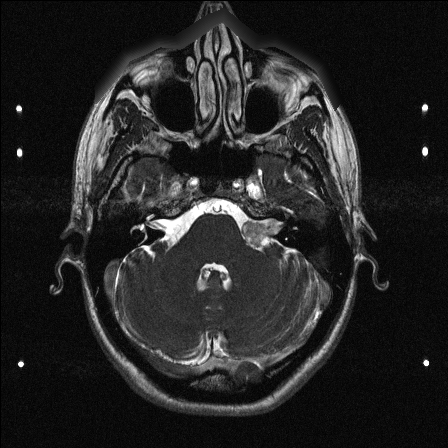
33-year-old female patient. Axial 1.5 T MRI through the skull base and posterior fossa, done to plan Gamma Knife treatment; right side of the patient on the left.
Slice 20 of 80, heavily T2-weighted 3D CISS (1.5 mm spacing, numbered from below).
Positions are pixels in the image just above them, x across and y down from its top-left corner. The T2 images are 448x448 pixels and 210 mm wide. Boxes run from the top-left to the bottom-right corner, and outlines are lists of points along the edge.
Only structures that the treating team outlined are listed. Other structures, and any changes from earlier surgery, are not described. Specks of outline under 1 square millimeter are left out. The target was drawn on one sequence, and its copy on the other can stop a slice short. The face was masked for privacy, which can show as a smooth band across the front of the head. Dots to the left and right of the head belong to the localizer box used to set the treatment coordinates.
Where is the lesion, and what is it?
Vestibular schwannoma on the left, outline [277,228], [275,234], [270,237], [269,243], [264,247], [249,244], [242,235], [243,226], [248,221], [267,220], [273,222]. On this slice it is 16 mm along its longest axis and 14 mm across.
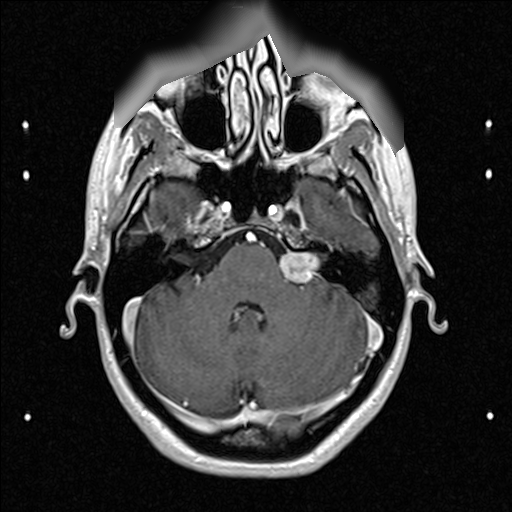
Post-gadolinium T1-weighted image at about the same level (slice 36 of 120).
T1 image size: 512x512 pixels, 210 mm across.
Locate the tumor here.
Schwannoma, outline [282,256], [292,252], [308,253], [316,255], [319,260], [319,265], [317,270], [312,272], [312,277], [309,281], [306,283], [295,282], [287,279], [281,269], [280,263]. On this slice it is 16 mm along its longest axis and 14 mm across. The lesion enhances.
This level passes through the middle part of the tumor, which is 15 mm tall in all.